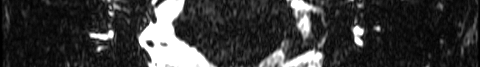
Routine clinical MRI of the inner ear region (coronal, 3 T), male patient; right side of the patient on the left.
T2-weighted, slice 55 of 85 (counted from the front, 0.3 mm apart).
Findings:
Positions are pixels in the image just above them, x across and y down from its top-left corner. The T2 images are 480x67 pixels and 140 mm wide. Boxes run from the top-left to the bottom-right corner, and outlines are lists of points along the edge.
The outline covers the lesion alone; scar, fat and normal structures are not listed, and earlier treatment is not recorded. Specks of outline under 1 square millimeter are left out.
Vestibular schwannoma (acoustic neuroma) on the left, outline (323,12), (310,15), (312,25), (309,29), (311,36), (308,41), (302,35), (302,29), (289,32), (285,50), (287,59), (297,57), (308,52), (315,45), (322,44), (322,38), (330,34), (329,29), (322,21), (324,18). On this slice it is 17 mm along its longest axis and 9.8 mm across. Compared with the bright fluid it appears gray.
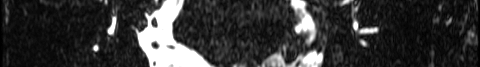
Slice 59 of 85.
Schwannoma, outline (328,11), (318,10), (315,6), (307,8), (316,22), (319,35), (311,44), (305,42), (306,34), (292,35), (285,45), (283,62), (293,62), (301,54), (322,49), (323,38), (330,33), (323,22), (329,15). On this slice it is 20 mm along its longest axis and 11 mm across. Compared with the bright fluid it appears gray.
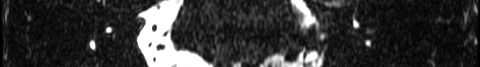
Slice 63 of 85.
Schwannoma, 2 parts, outline (315,27), (295,35), (295,41), (293,43), (288,43), (287,45), (288,51), (284,62), (293,62), (302,52), (324,48), (325,42), (315,37); box (x1=307 y1=5 x2=333 y2=19). Its signal is lower than that of CSF on this sequence.
Impression:
These levels pass through the middle part of the tumor, which measures 14 mm from front to back in all.